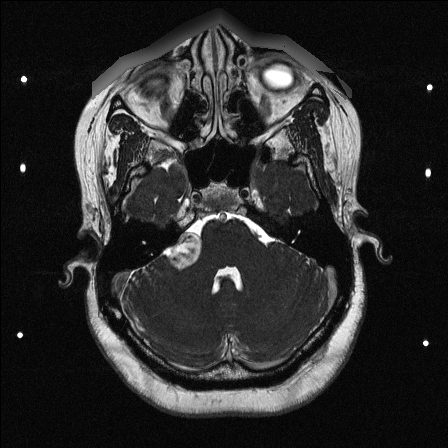
MRI through the posterior fossa, axial plane, 1.5 T. 38-year-old female patient; planning study for stereotactic radiosurgery. Anterior is up and the patient's left is on the viewer's right.
Heavily T2-weighted 3D CISS image, slice 33/80 from the bottom; slice spacing 1.5 mm.
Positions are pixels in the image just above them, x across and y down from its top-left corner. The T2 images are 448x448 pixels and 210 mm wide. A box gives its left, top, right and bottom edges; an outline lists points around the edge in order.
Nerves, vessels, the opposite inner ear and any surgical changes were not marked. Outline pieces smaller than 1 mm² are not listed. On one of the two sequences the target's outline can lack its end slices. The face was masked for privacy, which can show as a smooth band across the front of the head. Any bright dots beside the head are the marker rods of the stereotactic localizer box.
Right vestibular schwannoma: outline (197 234), (199 237), (201 244), (201 251), (197 260), (186 268), (179 268), (174 266), (170 262), (169 257), (181 234), (185 232). Longest in-plane diameter 18 mm, perpendicular width 13 mm.
This level passes through the upper part of a right vestibular schwannoma that spans 16 mm from bottom to top.